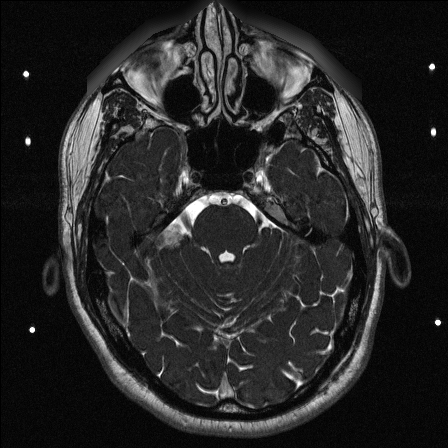
44-year-old male patient. Axial 1.5 T MRI through the skull base and posterior fossa, done to plan Gamma Knife treatment; right side of the patient on the left.
Heavily T2-weighted 3D CISS, slice 32 of 80 (counted upward, 1.5 mm apart).
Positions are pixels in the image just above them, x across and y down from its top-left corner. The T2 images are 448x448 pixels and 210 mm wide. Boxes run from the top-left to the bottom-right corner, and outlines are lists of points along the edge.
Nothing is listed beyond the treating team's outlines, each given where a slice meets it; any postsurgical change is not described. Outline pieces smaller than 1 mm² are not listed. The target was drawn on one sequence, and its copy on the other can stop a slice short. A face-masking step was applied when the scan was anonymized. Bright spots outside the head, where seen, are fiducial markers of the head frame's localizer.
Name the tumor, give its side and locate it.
On the patient's right side there is a vestibular schwannoma: outline (x=176, y=226), (x=179, y=230), (x=180, y=233), (x=176, y=243), (x=169, y=247), (x=159, y=244), (x=159, y=239), (x=164, y=229), (x=170, y=224), (x=174, y=224). On this slice it is 12 mm along its longest axis and 8.8 mm across. It is darker than the cerebrospinal fluid.
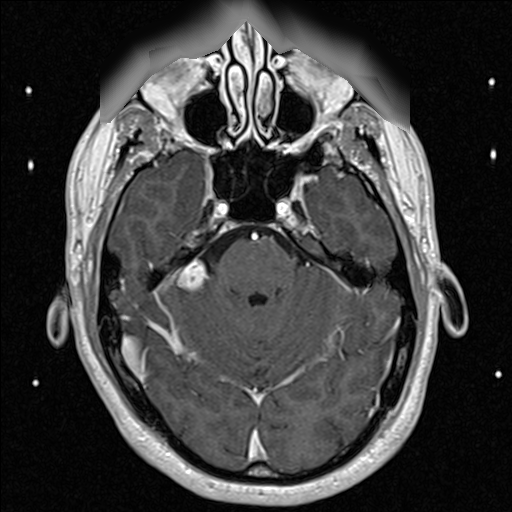
The matching post-gadolinium T1-weighted slice (39 of 120).
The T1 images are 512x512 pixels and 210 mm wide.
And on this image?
Tumor: outline (x=199, y=261), (x=204, y=265), (x=206, y=273), (x=201, y=286), (x=193, y=290), (x=179, y=286), (x=178, y=285), (x=180, y=274), (x=184, y=268), (x=192, y=262). On this slice it is 14 mm along its longest axis and 10 mm across. It is bright after contrast.
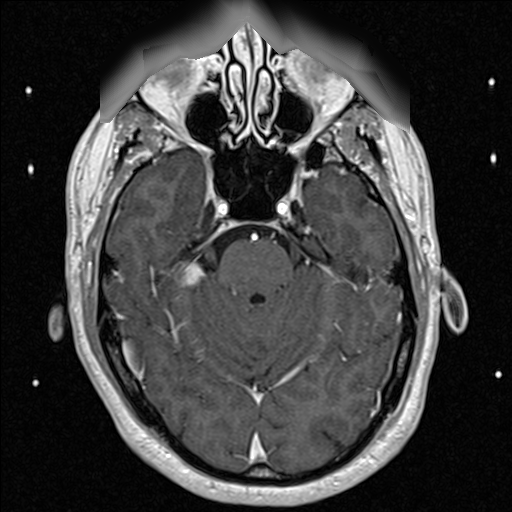
Post-gadolinium T1-weighted, one slice higher (40/120).
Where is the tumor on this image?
Tumor: outline (x=184, y=285), (x=183, y=284), (x=183, y=278), (x=186, y=274), (x=185, y=272), (x=185, y=269), (x=192, y=263), (x=195, y=263), (x=202, y=270), (x=202, y=274), (x=198, y=282), (x=194, y=284). On this slice it is 10 mm along its longest axis and 7.1 mm across. It is bright after contrast. This is the highest slice with a tumor outline.
These levels pass through the upper part of the tumor, which is 15 mm tall in all.